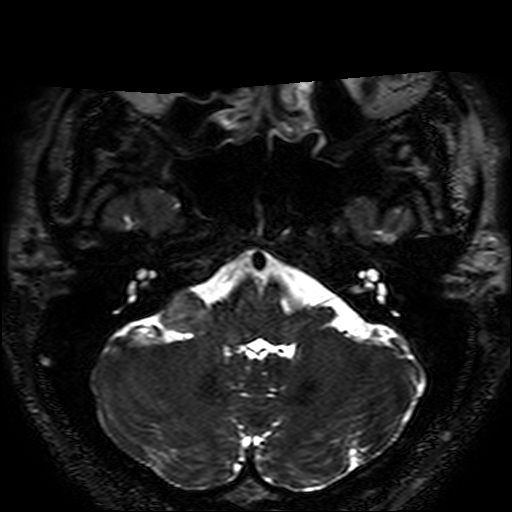
Axial 3 T MRI through the temporal bones and posterior fossa of a male patient; standard radiological display.
Heavily T2-weighted, slice 31 of 75 (counted upward, 0.5 mm apart).
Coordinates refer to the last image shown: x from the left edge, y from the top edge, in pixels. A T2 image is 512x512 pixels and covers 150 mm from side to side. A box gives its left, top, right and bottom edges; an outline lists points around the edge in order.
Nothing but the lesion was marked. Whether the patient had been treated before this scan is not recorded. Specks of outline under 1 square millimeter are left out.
There is a right-sided vestibular schwannoma, box {"x1": 161, "y1": 289, "x2": 212, "y2": 336}. It measures 16 x 14 mm on this slice (longest diameter and the width at right angles to it). Compared with the bright fluid it appears gray.
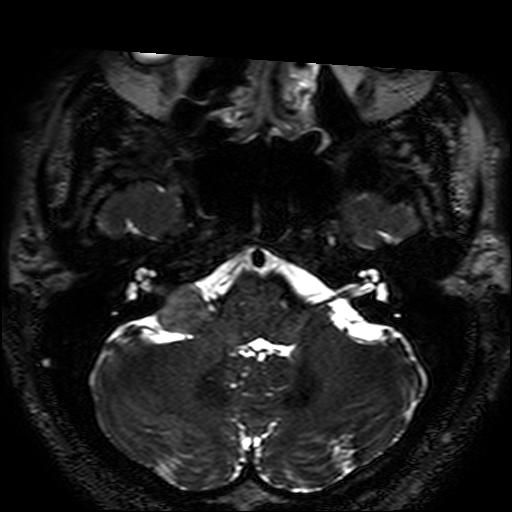
Slice 33 of 75.
Schwannoma, box {"x1": 154, "y1": 284, "x2": 215, "y2": 333}. It measures 20 x 16 mm on this slice (longest diameter and the width at right angles to it).
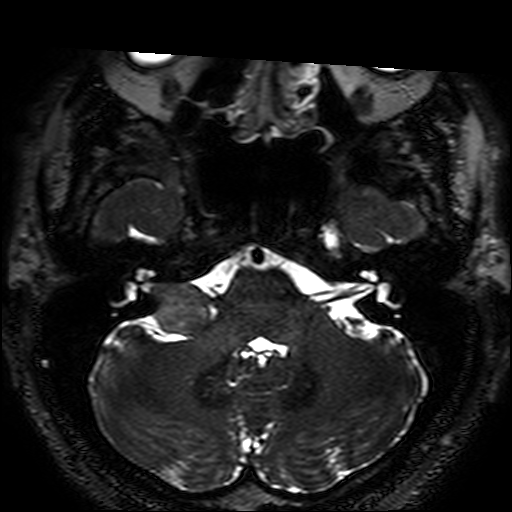
Slice 35 of 75.
Schwannoma, box {"x1": 151, "y1": 283, "x2": 217, "y2": 336}. It measures 21 x 16 mm on this slice (longest diameter and the width at right angles to it).
These levels pass through the lower part of the tumor, which is 16 mm tall in all.